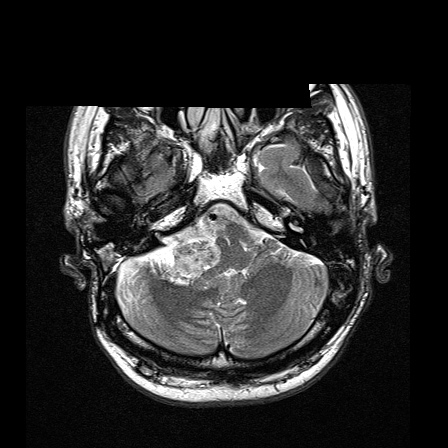
Routine clinical MRI of the inner ear region (axial, 3 T), male patient; right side of the patient on the left.
T2-weighted image, slice 9/20 from the bottom; slice spacing 2.2 mm.
FINDINGS:
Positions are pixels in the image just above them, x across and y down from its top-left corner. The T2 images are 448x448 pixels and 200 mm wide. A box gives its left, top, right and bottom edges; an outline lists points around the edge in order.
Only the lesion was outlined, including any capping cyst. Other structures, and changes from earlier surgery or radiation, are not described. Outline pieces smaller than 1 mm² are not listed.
Vestibular schwannoma on the right, box [154, 228, 221, 279]. Longest in-plane diameter 30 mm, perpendicular width 23 mm.
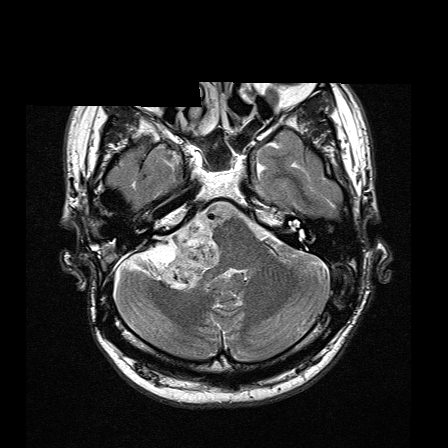
2.2 mm higher: slice 10/20.
The tumor on this image: box [149, 221, 220, 292]. Longest in-plane diameter 34 mm, perpendicular width 30 mm.
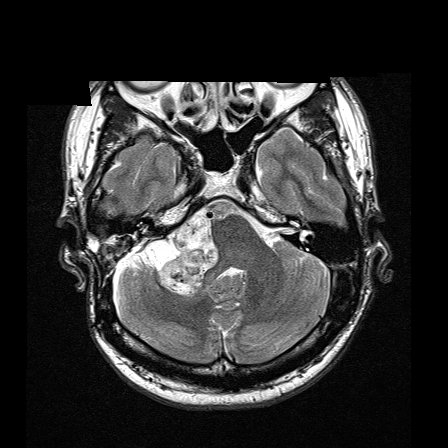
2.2 mm higher: slice 11/20.
The tumor on this image: box [145, 211, 220, 296]. Longest in-plane diameter 40 mm, perpendicular width 33 mm.
Impression:
These levels pass through the middle part of the tumor, which is 29 mm tall in all.